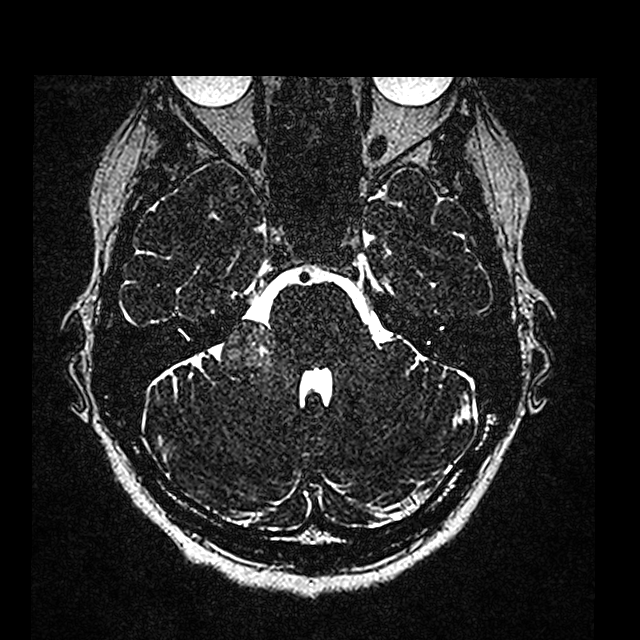
Axial MRI of the internal auditory canals at 1.5 T in a female patient, from routine clinical care. The patient's right is on the left of the image. The slices are somewhat oblique; heights and depths follow the stack.
T2-weighted 3D SPACE, slice 46 of 72 (counted upward, 0.6 mm apart).
FINDINGS:
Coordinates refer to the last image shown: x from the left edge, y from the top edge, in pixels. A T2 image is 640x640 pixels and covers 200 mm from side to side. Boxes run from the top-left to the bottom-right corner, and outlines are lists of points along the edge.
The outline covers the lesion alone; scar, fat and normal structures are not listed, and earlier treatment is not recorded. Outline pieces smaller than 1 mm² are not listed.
Right acoustic neuroma (vestibular schwannoma): outline [242, 320], [231, 327], [227, 340], [223, 344], [222, 368], [228, 375], [239, 381], [260, 382], [268, 378], [277, 365], [277, 338], [263, 323]. On this slice it is 20 mm along its longest axis and 19 mm across. Its signal is lower than that of CSF on this sequence.
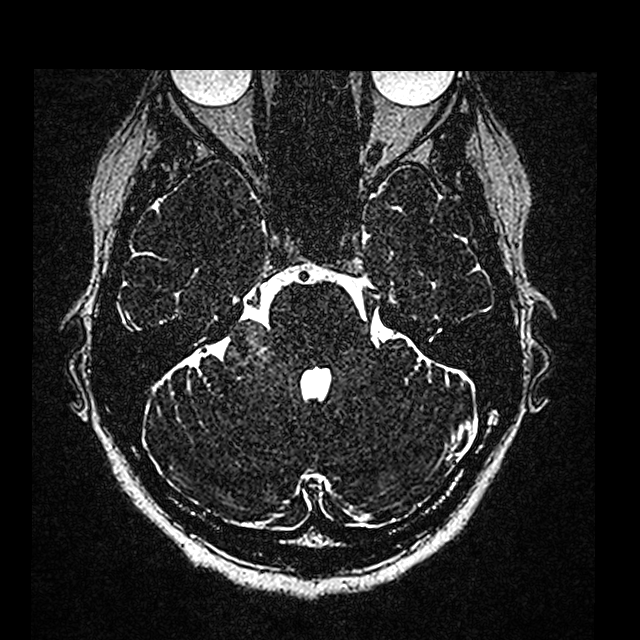
Slice 48 of 72.
Schwannoma, outline [243, 320], [232, 328], [231, 342], [225, 354], [225, 366], [234, 374], [253, 378], [265, 371], [274, 362], [275, 345], [271, 335], [263, 325], [254, 321]. On this slice it is 18 mm along its longest axis and 16 mm across. It is darker than the cerebrospinal fluid.
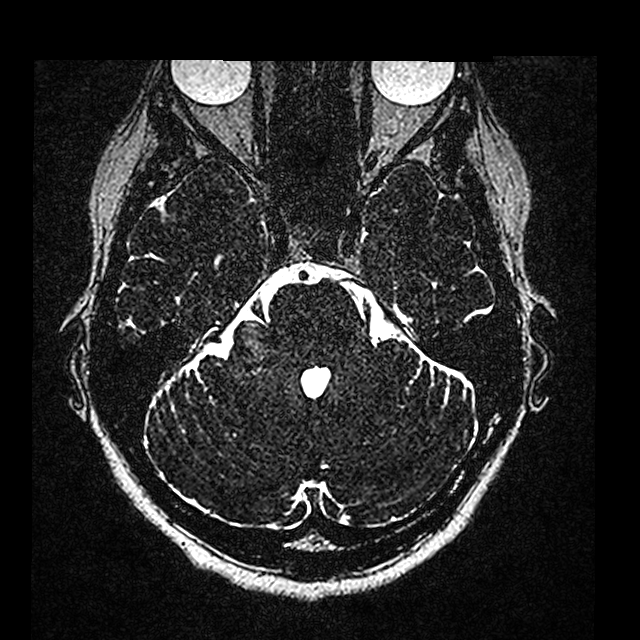
Slice 50 of 72.
Schwannoma, outline [242, 321], [236, 327], [234, 347], [228, 360], [234, 370], [243, 373], [254, 373], [263, 367], [269, 359], [272, 352], [272, 338], [268, 329], [256, 321]. On this slice it is 17 mm along its longest axis and 13 mm across. It is darker than the cerebrospinal fluid.
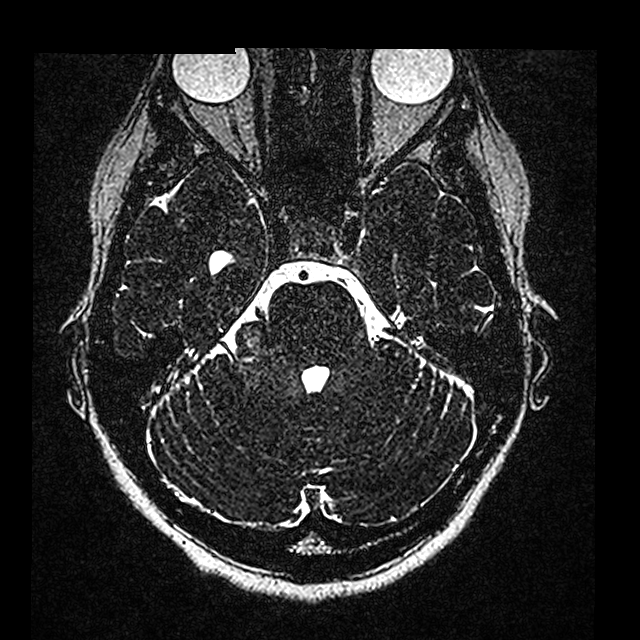
Slice 52 of 72.
Schwannoma, outline [263, 321], [242, 324], [242, 326], [238, 328], [236, 332], [236, 341], [238, 343], [239, 357], [262, 358], [269, 355], [270, 335], [269, 330]. On this slice it is 14 mm along its longest axis and 13 mm across. Compared with the bright fluid it appears gray.
Summary:
These levels pass through the upper part of the tumor, which is 17 mm tall in all.